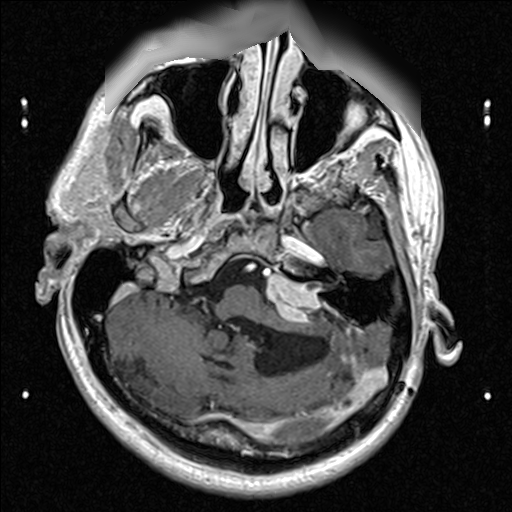
Axial MRI of the head at 1.5 T in a 71-year-old male patient, acquired for Gamma Knife radiosurgery planning. The patient's right is on the left of the image.
T1-weighted with contrast image, slice 28/120 from the bottom; slice spacing 1.5 mm.
FINDINGS:
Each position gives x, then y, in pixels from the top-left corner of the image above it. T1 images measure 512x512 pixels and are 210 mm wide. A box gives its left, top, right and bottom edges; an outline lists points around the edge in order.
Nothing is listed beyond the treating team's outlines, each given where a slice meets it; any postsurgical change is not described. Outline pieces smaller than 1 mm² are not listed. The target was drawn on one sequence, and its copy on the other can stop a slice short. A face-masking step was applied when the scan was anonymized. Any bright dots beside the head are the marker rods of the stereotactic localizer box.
Left vestibular schwannoma: box x1=265, y1=273, x2=323, y2=323. On this slice it is 25 mm along its longest axis and 21 mm across. It is bright after contrast.
Cochlea on the left, box x1=326, y1=275, x2=337, y2=283.
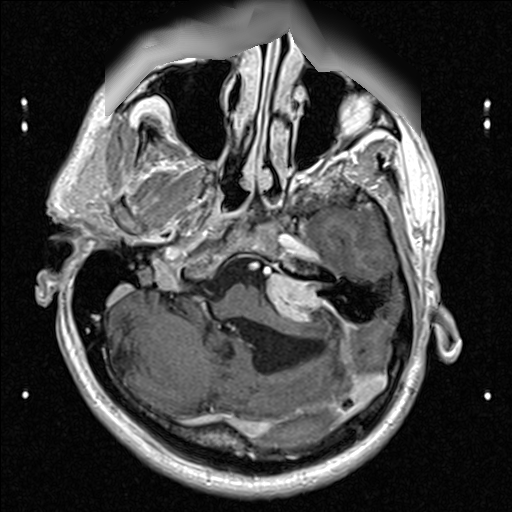
Slice 29 of 120, T1-weighted with contrast.
Tumor: box x1=266, y1=273, x2=324, y2=321. On this slice it is 25 mm along its longest axis and 18 mm across. It is bright after contrast.
IMPRESSION:
These levels pass through the middle part of a left vestibular schwannoma that spans 27 mm from bottom to top.
At their closest over all slices, the outlines of the tumor and the cochlea are 3.3 mm apart.